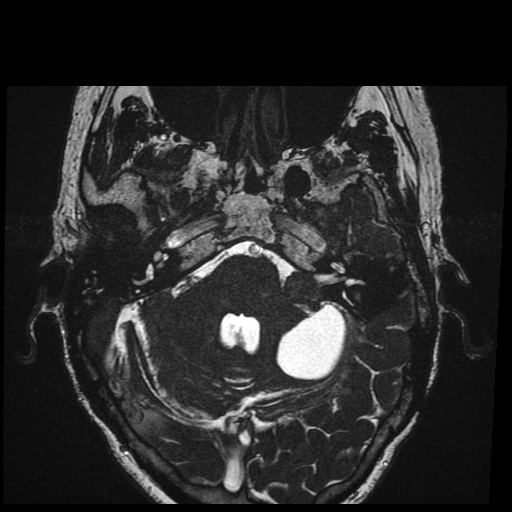
Routine MRI of the internal auditory meatuses and cerebellopontine angles, axial plane, 1.5 T, female patient. The patient's left is on the viewer's right.
Slice 43 of 72, high-resolution T2-weighted (FIESTA) (0.5 mm spacing, numbered from below).
FINDINGS:
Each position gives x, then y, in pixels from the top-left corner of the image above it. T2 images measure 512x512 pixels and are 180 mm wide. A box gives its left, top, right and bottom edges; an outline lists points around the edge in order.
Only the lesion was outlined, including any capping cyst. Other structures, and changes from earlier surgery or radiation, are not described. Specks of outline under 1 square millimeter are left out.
There is a left-sided vestibular schwannoma, outline [295, 272], [286, 277], [284, 291], [292, 305], [307, 310], [309, 316], [281, 338], [279, 362], [294, 378], [320, 380], [337, 363], [342, 349], [343, 316], [337, 308], [324, 301], [320, 285], [312, 273]. It measures 39 x 26 mm on this slice (longest diameter and the width at right angles to it).
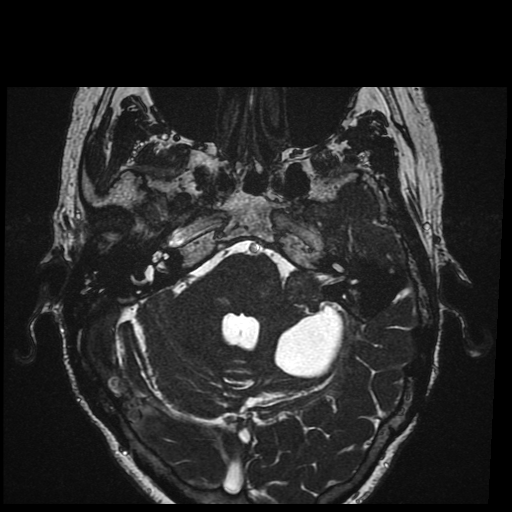
Slice 45 of 72, 1 mm higher.
The tumor on this image: outline [297, 270], [286, 279], [284, 297], [289, 304], [305, 307], [309, 314], [300, 318], [295, 327], [279, 338], [275, 359], [283, 371], [305, 378], [319, 376], [332, 364], [342, 346], [343, 320], [330, 299], [321, 292], [321, 283], [314, 272]. It measures 38 x 23 mm on this slice (longest diameter and the width at right angles to it).
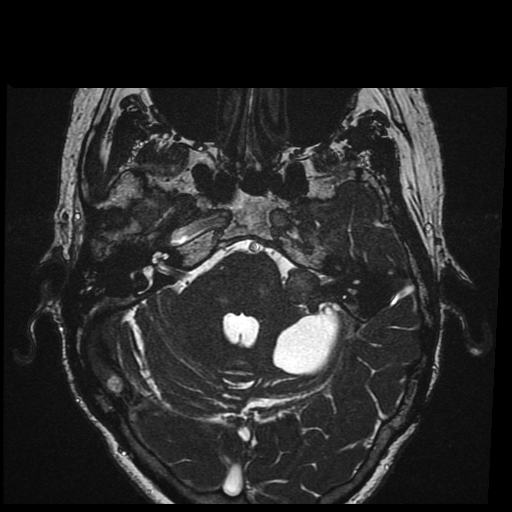
Slice 47 of 72, 1 mm higher.
The tumor on this image: outline [289, 270], [284, 285], [285, 295], [295, 307], [302, 308], [305, 315], [278, 340], [275, 362], [285, 371], [313, 373], [329, 357], [330, 347], [336, 339], [340, 306], [323, 296], [317, 275], [304, 268]. It measures 38 x 26 mm on this slice (longest diameter and the width at right angles to it).
Summary:
These levels pass through the middle part of a left vestibular schwannoma that spans 30 mm from bottom to top.